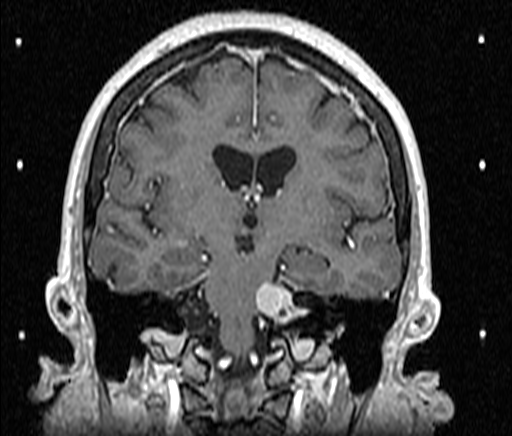
Coronal reformats of a 1.5 T MRI of the head in a 69-year-old woman, acquired in the axial plane for Gamma Knife radiosurgery planning. The head is up and the patient's right is on the left of the image.
Contrast-enhanced T1-weighted, coronal plane 1 of 3, front to back.
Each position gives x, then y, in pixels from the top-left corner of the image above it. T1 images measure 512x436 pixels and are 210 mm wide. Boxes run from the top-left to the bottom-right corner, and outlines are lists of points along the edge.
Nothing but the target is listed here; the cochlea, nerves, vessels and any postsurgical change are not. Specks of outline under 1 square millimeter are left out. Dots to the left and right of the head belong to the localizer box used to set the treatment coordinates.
Left vestibular schwannoma: box (x1=256 y1=281 x2=309 y2=323). Transverse 22 mm, craniocaudal 17 mm in this plane. The lesion enhances.
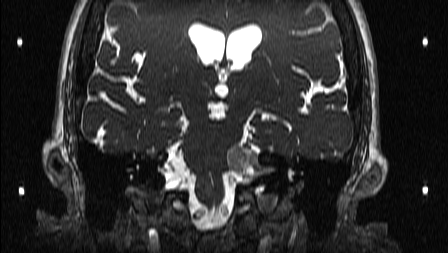
The same plane, thin-slice T2-weighted CISS.
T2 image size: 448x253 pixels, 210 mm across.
Tumor: box (x1=227 y1=143 x2=273 y2=181). Transverse 22 mm, craniocaudal 18 mm in this plane.
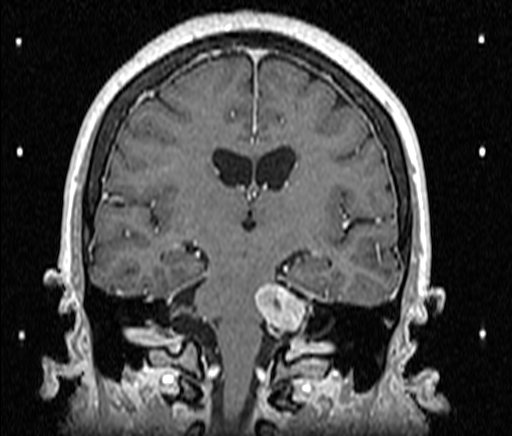
Contrast-enhanced T1-weighted, coronal plane 2 of 3, front to back.
Tumor: box (x1=254 y1=284 x2=306 y2=331). Transverse 21 mm, craniocaudal 19 mm in this plane. It is bright after contrast.
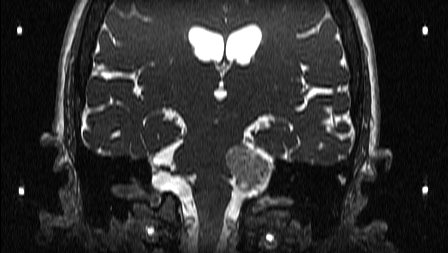
The same plane, thin-slice T2-weighted CISS.
Tumor: box (x1=225 y1=146 x2=270 y2=188). Transverse 21 mm, craniocaudal 20 mm in this plane. Compared with the bright fluid it appears gray.
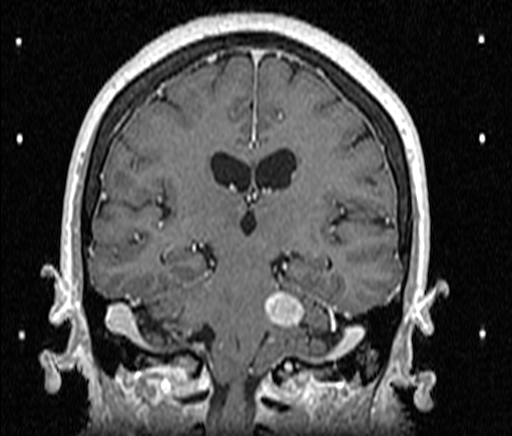
Contrast-enhanced T1-weighted, coronal plane 3 of 3, front to back.
Tumor: box (x1=264 y1=291 x2=305 y2=327). Transverse 17 mm, craniocaudal 15 mm in this plane. It enhances strongly and fairly evenly.
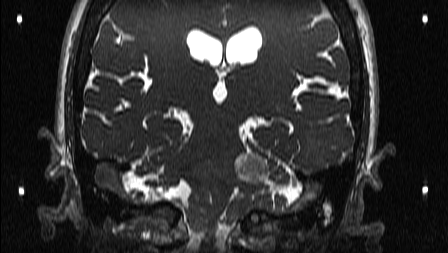
The same plane, thin-slice T2-weighted CISS.
Tumor: box (x1=234 y1=152 x2=269 y2=184). Transverse 16 mm, craniocaudal 15 mm in this plane.
Overall extent on T1: 24 mm transverse, 22 mm anteroposterior, 21 mm craniocaudal. Volume 3.9 cm³.